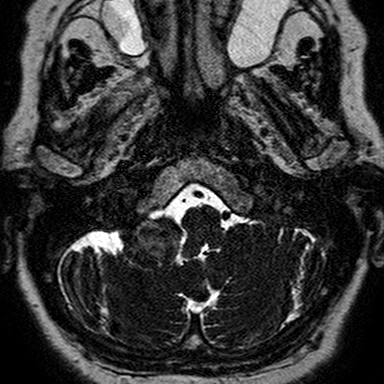
Axial MRI of the internal auditory canals at 1.5 T in a female patient, from routine clinical care. The patient's right is on the left of the image.
High-resolution T2-weighted (DRIVE), slice 26 of 90 (counted upward, 0.6 mm apart).
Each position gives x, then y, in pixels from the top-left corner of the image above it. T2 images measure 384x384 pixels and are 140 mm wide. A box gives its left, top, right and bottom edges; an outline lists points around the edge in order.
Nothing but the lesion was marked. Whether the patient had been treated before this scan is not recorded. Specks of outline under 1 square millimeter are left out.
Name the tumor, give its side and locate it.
Right vestibular schwannoma (acoustic neuroma): box [110, 218, 182, 269]. Longest in-plane diameter 26 mm, perpendicular width 19 mm. It is darker than the cerebrospinal fluid.
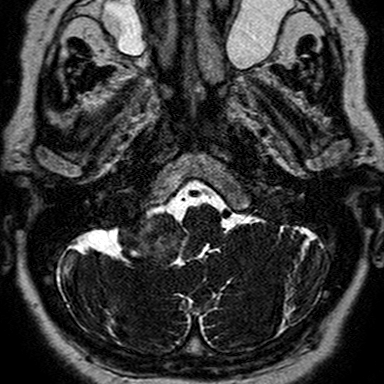
1.2 mm higher: slice 28/90.
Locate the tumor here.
The tumor on this image: box [109, 213, 185, 268]. Longest in-plane diameter 28 mm, perpendicular width 21 mm. It is darker than the cerebrospinal fluid.
These levels pass through the lower part of the tumor, which is 32 mm tall in all.